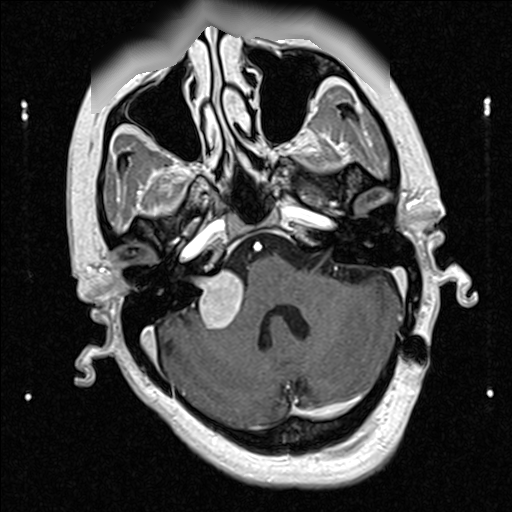
66-year-old female patient. Axial 1.5 T MRI through the skull base and posterior fossa, done to plan Gamma Knife treatment; right side of the patient on the left.
Contrast-enhanced T1-weighted image, slice 30/120 from the bottom; slice spacing 1.5 mm.
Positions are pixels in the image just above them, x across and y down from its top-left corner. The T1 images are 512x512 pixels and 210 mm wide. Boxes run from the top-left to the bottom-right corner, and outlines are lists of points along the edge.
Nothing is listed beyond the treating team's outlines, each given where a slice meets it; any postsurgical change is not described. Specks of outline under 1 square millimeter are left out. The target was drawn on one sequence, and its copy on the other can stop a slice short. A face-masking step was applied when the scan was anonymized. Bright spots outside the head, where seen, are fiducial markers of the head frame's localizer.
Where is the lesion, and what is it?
On the patient's right side there is an acoustic neuroma (vestibular schwannoma): box {"x1": 192, "y1": 270, "x2": 243, "y2": 329}. It measures 25 x 23 mm on this slice (longest diameter and the width at right angles to it). It enhances strongly and fairly evenly.
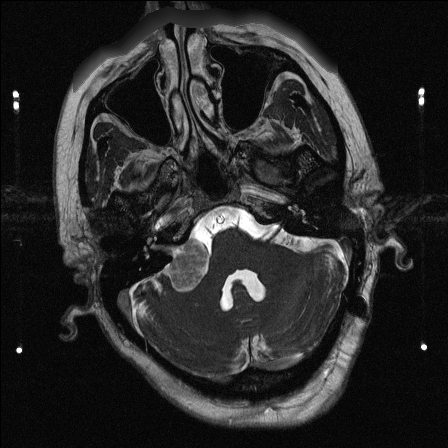
Nearly the same level, high-resolution T2-weighted (CISS), slice 19/80.
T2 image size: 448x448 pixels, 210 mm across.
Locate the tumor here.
Schwannoma, box {"x1": 161, "y1": 239, "x2": 208, "y2": 292}. It measures 25 x 24 mm on this slice (longest diameter and the width at right angles to it). Its signal is lower than that of CSF on this sequence.
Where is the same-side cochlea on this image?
Right cochlea: 2 parts, box {"x1": 147, "y1": 237, "x2": 152, "y2": 245}; box {"x1": 154, "y1": 236, "x2": 157, "y2": 241}.
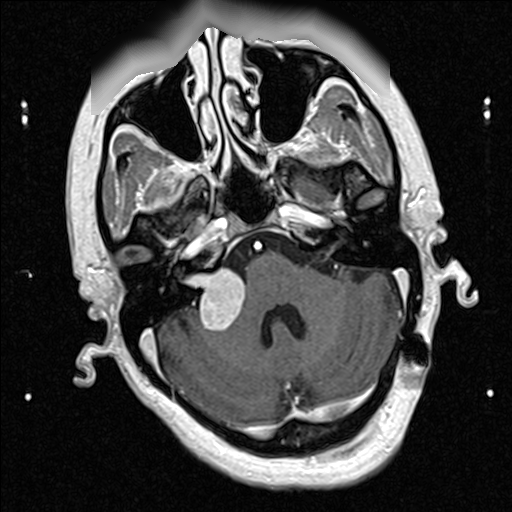
Contrast-enhanced T1-weighted, one slice higher (31/120).
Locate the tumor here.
Schwannoma, box {"x1": 184, "y1": 268, "x2": 246, "y2": 331}. It measures 27 x 24 mm on this slice (longest diameter and the width at right angles to it). Enhancement is strong and mostly uniform.
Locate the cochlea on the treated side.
Right cochlea: 2 parts, box {"x1": 174, "y1": 267, "x2": 180, "y2": 277}; box {"x1": 181, "y1": 267, "x2": 185, "y2": 271}.
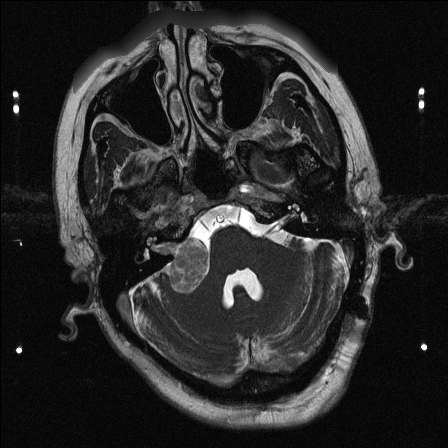
Nearly the same level, high-resolution T2-weighted (CISS), slice 20/80.
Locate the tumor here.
Schwannoma, box {"x1": 155, "y1": 237, "x2": 210, "y2": 293}. It measures 27 x 24 mm on this slice (longest diameter and the width at right angles to it).
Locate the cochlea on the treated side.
Right cochlea: box {"x1": 147, "y1": 237, "x2": 156, "y2": 246}.
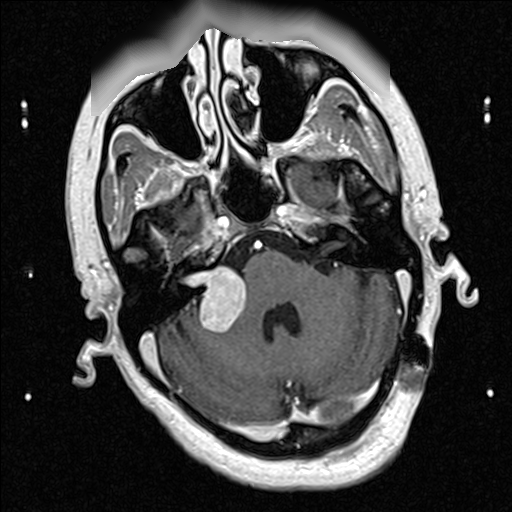
Contrast-enhanced T1-weighted, one slice higher (32/120).
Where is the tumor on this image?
Schwannoma, box {"x1": 182, "y1": 266, "x2": 247, "y2": 333}. It measures 28 x 27 mm on this slice (longest diameter and the width at right angles to it). It enhances strongly and fairly evenly.
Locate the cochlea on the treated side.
Right cochlea: box {"x1": 175, "y1": 269, "x2": 183, "y2": 277}.
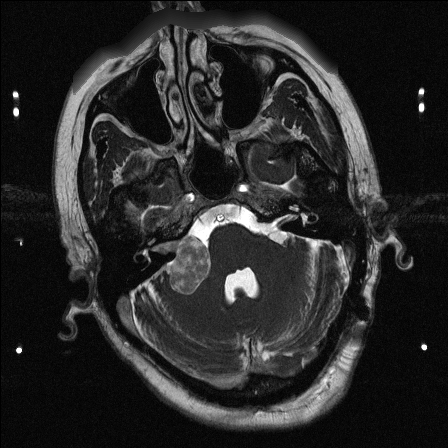
Nearly the same level, high-resolution T2-weighted (CISS), slice 21/80.
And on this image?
Schwannoma, box {"x1": 157, "y1": 235, "x2": 211, "y2": 294}. It measures 28 x 25 mm on this slice (longest diameter and the width at right angles to it).
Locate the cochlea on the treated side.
Right cochlea: box {"x1": 148, "y1": 238, "x2": 155, "y2": 245}.
These levels pass through the middle part of a right acoustic neuroma (vestibular schwannoma) that spans 21 mm from bottom to top.
At their closest over all slices, the outlines of the tumor and the cochlea are 2.4 mm apart.